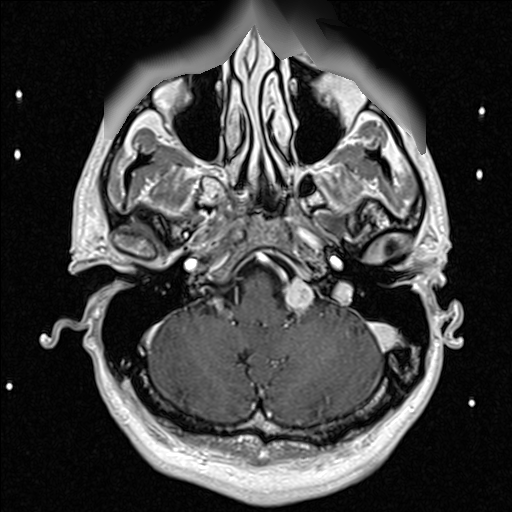
Axial MRI of the head at 1.5 T in a 50-year-old male patient, acquired for Gamma Knife radiosurgery planning. The patient's right is on the left of the image.
Post-gadolinium T1-weighted image, slice 33/120 from the bottom; slice spacing 1.5 mm.
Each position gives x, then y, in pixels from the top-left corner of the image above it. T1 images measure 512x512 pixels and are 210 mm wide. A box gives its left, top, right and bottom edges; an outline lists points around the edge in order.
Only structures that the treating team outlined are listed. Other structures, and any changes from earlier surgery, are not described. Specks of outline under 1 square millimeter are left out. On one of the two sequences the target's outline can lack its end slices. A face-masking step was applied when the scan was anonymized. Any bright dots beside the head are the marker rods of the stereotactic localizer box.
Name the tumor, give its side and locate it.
Left acoustic neuroma (vestibular schwannoma): box left=285, top=278, right=314, bottom=309. Longest in-plane diameter 13 mm, perpendicular width 12 mm. The lesion enhances fairly homogeneously.
This level passes through the lower part of a left acoustic neuroma (vestibular schwannoma) that spans 22 mm from bottom to top.